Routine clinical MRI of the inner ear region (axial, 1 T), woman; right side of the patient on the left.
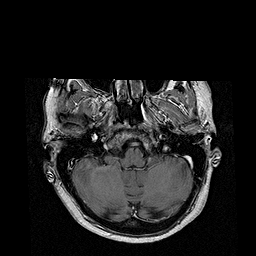
Slice 19 of 90, post-gadolinium T1-weighted (2 mm spacing, numbered from below).
Findings:
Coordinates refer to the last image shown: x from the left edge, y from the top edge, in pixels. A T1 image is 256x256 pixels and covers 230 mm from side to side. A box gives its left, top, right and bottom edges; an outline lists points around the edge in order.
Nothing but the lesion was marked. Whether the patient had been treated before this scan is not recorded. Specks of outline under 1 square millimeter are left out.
There is a right-sided vestibular schwannoma, outline (106, 156), (105, 157), (105, 162), (110, 164), (112, 162), (112, 156). Longest in-plane diameter 8.1 mm, perpendicular width 7.6 mm. The tumor's outline begins on this slice and continues upward.
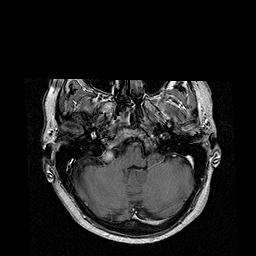
Slice 20 of 90, 2 mm higher.
Schwannoma, outline (107, 150), (103, 154), (102, 159), (105, 163), (110, 163), (114, 159), (114, 153), (112, 151). Longest in-plane diameter 12 mm, perpendicular width 11 mm. Enhancement is heterogeneous, with some poorly enhancing parts.
Summary:
These levels pass through the lower part of the tumor, which is 28 mm tall in all.